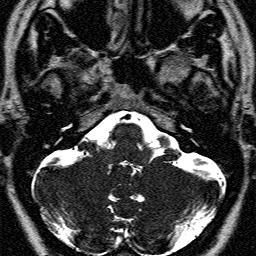
Axial MRI of the internal auditory canals at 1 T in a female patient, from routine clinical care. The patient's right is on the left of the image.
T2-weighted, slice 7 of 30 (counted upward, 0.8 mm apart).
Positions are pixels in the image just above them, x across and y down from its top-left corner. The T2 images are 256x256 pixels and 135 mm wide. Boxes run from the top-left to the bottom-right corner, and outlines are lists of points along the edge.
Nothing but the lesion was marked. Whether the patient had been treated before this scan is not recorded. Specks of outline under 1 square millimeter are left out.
On the patient's left side there is a vestibular schwannoma: outline [158, 134], [161, 146], [169, 147], [169, 138], [167, 138], [163, 134]. Longest in-plane diameter 8.9 mm, perpendicular width 5.9 mm. Compared with the bright fluid it appears gray.
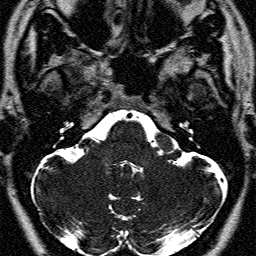
Slice 9 of 30.
Tumor: outline [156, 134], [157, 143], [160, 145], [163, 152], [165, 152], [165, 153], [170, 152], [173, 148], [173, 145], [172, 145], [170, 139], [166, 135]. Longest in-plane diameter 12 mm, perpendicular width 7 mm. Its signal is lower than that of CSF on this sequence.
These levels pass through the lower part of a left vestibular schwannoma that spans 14 mm from bottom to top.